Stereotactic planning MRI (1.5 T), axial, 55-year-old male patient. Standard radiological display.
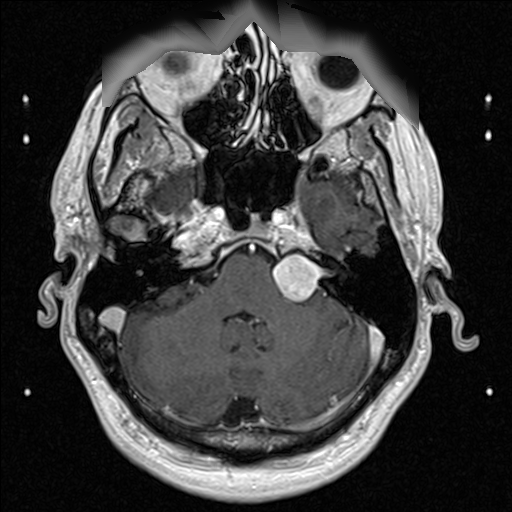
T1-weighted with contrast image, slice 29/120 from the bottom; slice spacing 1.5 mm.
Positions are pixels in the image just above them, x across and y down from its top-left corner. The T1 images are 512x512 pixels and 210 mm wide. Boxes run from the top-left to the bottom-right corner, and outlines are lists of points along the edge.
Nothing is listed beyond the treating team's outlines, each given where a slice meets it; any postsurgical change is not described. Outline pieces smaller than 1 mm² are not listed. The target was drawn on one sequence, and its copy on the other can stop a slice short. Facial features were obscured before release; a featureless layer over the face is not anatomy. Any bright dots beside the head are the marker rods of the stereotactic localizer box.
On the patient's left side there is a vestibular schwannoma (acoustic neuroma): outline (324 273), (318 280), (312 294), (302 301), (293 301), (284 297), (272 275), (273 269), (287 256), (294 254), (305 257), (322 268). Longest in-plane diameter 21 mm, perpendicular width 20 mm. It enhances strongly and fairly evenly.
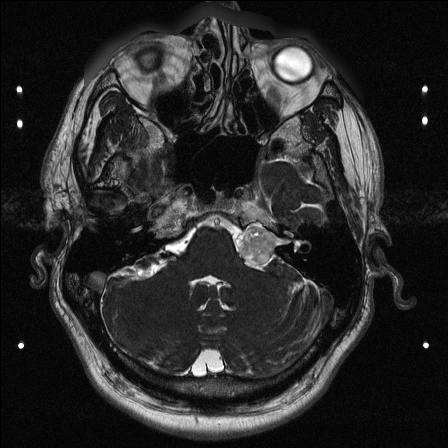
High-resolution T2-weighted (CISS) image at about the same level (slice 26 of 80).
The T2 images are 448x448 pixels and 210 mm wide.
The tumor on this image: outline (281 242), (275 247), (271 259), (261 266), (253 265), (246 262), (236 243), (239 234), (248 227), (254 225), (265 227), (279 237). Longest in-plane diameter 21 mm, perpendicular width 19 mm.
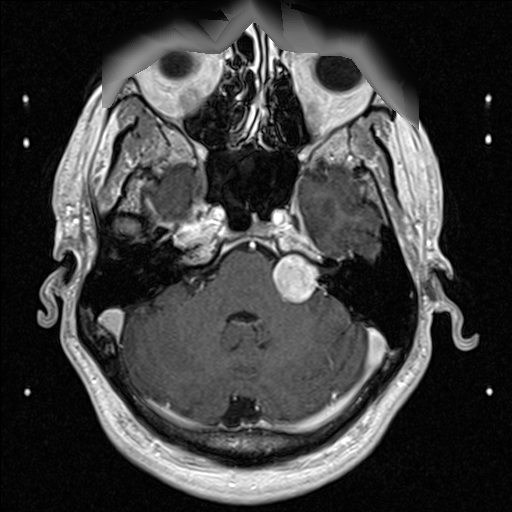
Next slice up, T1-weighted with contrast (30 of 120).
The tumor on this image: outline (301 303), (288 301), (281 297), (272 278), (273 272), (278 262), (289 255), (301 256), (316 267), (319 274), (316 279), (315 290), (308 299). Longest in-plane diameter 20 mm, perpendicular width 19 mm. It enhances strongly and fairly evenly.
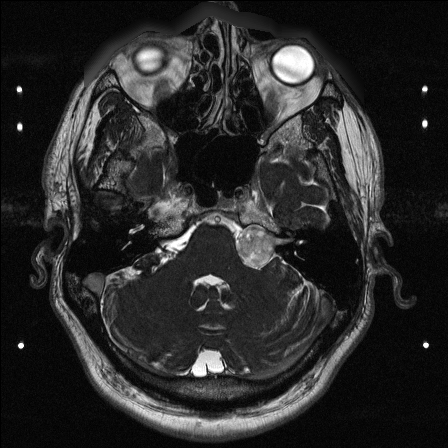
High-resolution T2-weighted (CISS) image at about the same level (slice 27 of 80).
The tumor on this image: outline (278 242), (275 246), (272 258), (267 264), (261 267), (249 266), (244 263), (236 245), (237 239), (241 232), (251 225), (262 227), (275 237). Longest in-plane diameter 20 mm, perpendicular width 20 mm.
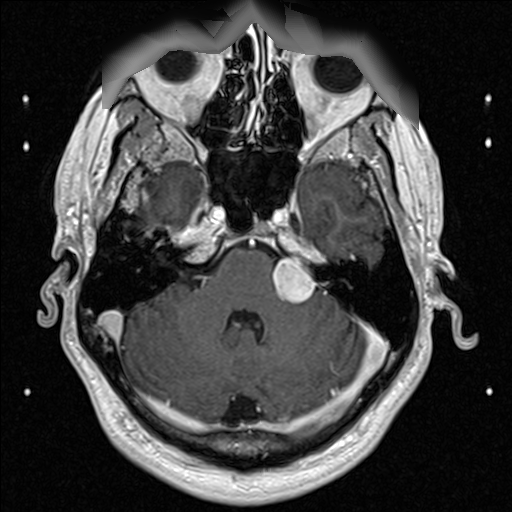
Next slice up, T1-weighted with contrast (31 of 120).
The tumor on this image: outline (285 257), (299 259), (301 262), (301 266), (315 283), (311 297), (299 303), (282 300), (276 292), (272 274), (279 261). Longest in-plane diameter 20 mm, perpendicular width 16 mm.
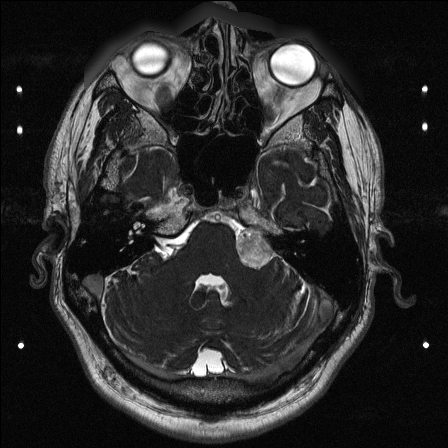
High-resolution T2-weighted (CISS) image at about the same level (slice 28 of 80).
The tumor on this image: outline (265 265), (259 268), (245 265), (239 258), (236 242), (242 231), (248 227), (256 227), (260 229), (273 249), (271 260). Longest in-plane diameter 20 mm, perpendicular width 17 mm. Compared with the bright fluid it appears gray.
The tumor is at its widest on T1 slice 29: 21 x 20 mm. Over all slices it is 20 mm tall, with a volume of 3.3 cm³.